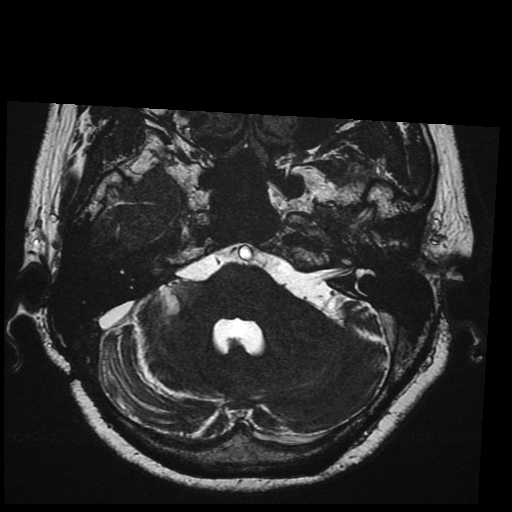
Routine MRI of the internal auditory meatuses and cerebellopontine angles, axial plane, 1.5 T, woman. The patient's left is on the viewer's right.
Heavily T2-weighted 3D FIESTA, slice 33 of 64 (counted upward, 0.5 mm apart).
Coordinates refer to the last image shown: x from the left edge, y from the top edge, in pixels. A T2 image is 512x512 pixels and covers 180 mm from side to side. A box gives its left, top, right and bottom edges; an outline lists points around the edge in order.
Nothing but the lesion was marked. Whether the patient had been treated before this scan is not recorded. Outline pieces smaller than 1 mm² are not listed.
Right acoustic neuroma (vestibular schwannoma): box x1=162, y1=268, x2=177, y2=282. On this slice it is 6.5 mm along its longest axis and 6 mm across.
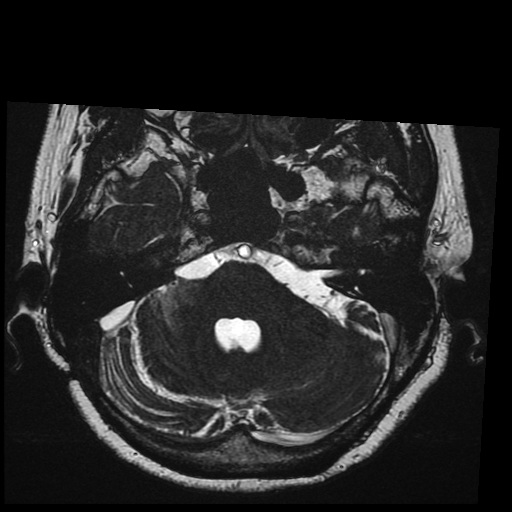
Slice 35 of 64, 1 mm higher.
Schwannoma, box x1=162, y1=271, x2=176, y2=284. On this slice it is 5.7 mm along its longest axis and 3.5 mm across.
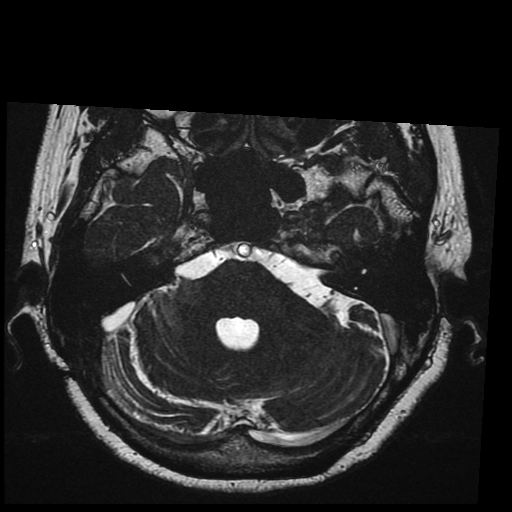
Slice 37 of 64, 1 mm higher.
Schwannoma, box x1=165, y1=273, x2=176, y2=285. On this slice it is 5.2 mm along its longest axis and 3 mm across.
These levels pass through the middle part of the tumor, which is 12 mm tall in all.